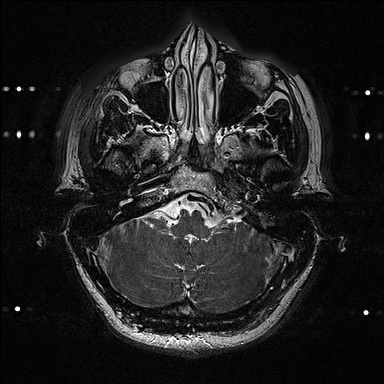
48-year-old woman. Axial 1.5 T MRI through the skull base and posterior fossa, done to plan Gamma Knife treatment; right side of the patient on the left.
T2-weighted 3D turbo spin-echo image, slice 19/40 from the bottom; slice spacing 1.5 mm.
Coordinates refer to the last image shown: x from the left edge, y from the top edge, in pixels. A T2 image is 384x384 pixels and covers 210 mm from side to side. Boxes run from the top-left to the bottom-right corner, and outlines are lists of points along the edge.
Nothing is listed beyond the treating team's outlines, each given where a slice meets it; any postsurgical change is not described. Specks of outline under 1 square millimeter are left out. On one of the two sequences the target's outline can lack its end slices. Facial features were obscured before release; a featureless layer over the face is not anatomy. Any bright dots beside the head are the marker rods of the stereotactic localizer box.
Right cochlea: box x1=119, y1=198, x2=133, y2=206.
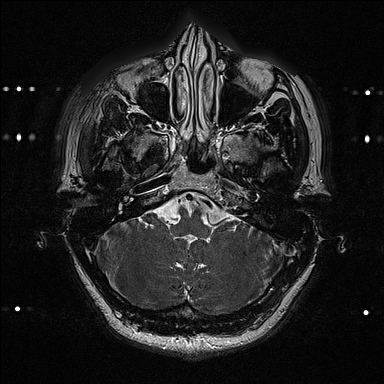
Next slice up, T2-weighted 3D turbo spin-echo (20 of 40).
Right cochlea: 2 parts, box x1=130, y1=198, x2=134, y2=201; box x1=124, y1=197, x2=129, y2=200.
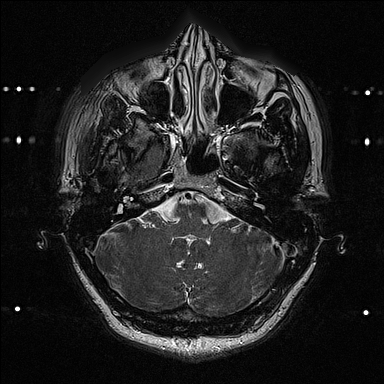
Next slice up, T2-weighted 3D turbo spin-echo (21 of 40).
There is a right-sided vestibular schwannoma, 2 parts, box x1=126, y1=201, x2=142, y2=208; box x1=145, y1=208, x2=152, y2=214.
Right cochlea: 2 parts, box x1=123, y1=196, x2=129, y2=203; box x1=129, y1=197, x2=133, y2=201.
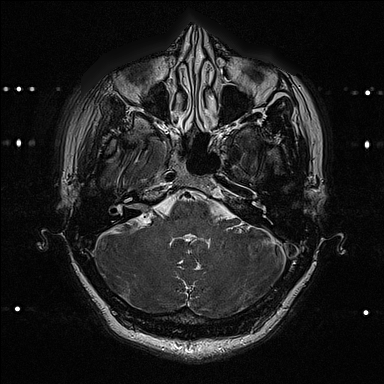
Next slice up, T2-weighted 3D turbo spin-echo (22 of 40).
Schwannoma, outline (x=153, y=210), (x=152, y=212), (x=146, y=217), (x=142, y=211), (x=127, y=206), (x=129, y=204), (x=133, y=203), (x=143, y=203), (x=151, y=207). It measures 14 x 7.4 mm on this slice (longest diameter and the width at right angles to it). Compared with the bright fluid it appears gray.
Right cochlea: box x1=124, y1=198, x2=132, y2=203.
These levels pass through the lower part of a right vestibular schwannoma that spans 6 mm from bottom to top.
At its closest, the tumor reaches to within a millimeter of the cochlea.